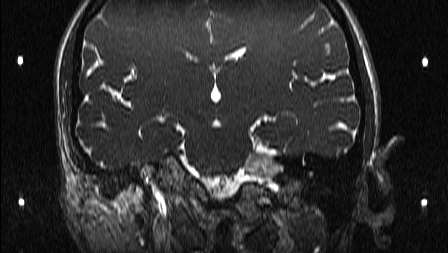
Stereotactic planning MRI (1.5 T), 42-year-old female patient, reformatted in the coronal plane from axial slices. Superior is up; the patient's left is on the viewer's right.
Coronal view 1/3 (anterior first), high-resolution T2-weighted (CISS).
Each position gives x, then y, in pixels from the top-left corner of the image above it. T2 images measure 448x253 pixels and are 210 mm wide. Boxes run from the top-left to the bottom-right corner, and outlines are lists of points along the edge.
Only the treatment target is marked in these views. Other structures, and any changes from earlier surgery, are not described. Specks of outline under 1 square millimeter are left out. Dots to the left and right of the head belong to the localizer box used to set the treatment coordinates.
Acoustic neuroma (vestibular schwannoma) on the left, box (x1=244 y1=153 x2=283 y2=178). Transverse 18 mm, craniocaudal 12 mm in this plane. Its signal is lower than that of CSF on this sequence.
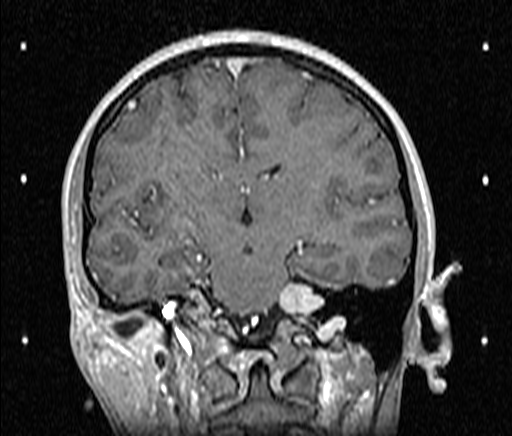
Contrast-enhanced T1-weighted, same coronal plane.
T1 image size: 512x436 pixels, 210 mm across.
The tumor on this image: box (x1=280 y1=284 x2=324 y2=313). Transverse 18 mm, craniocaudal 12 mm in this plane. Enhancement is strong and mostly uniform.
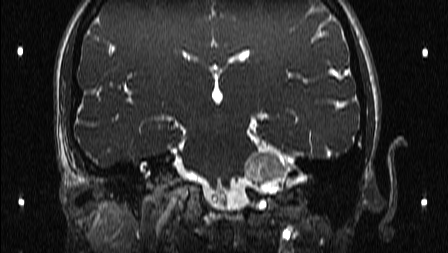
Coronal view 2/3 (anterior first), high-resolution T2-weighted (CISS).
The tumor on this image: box (x1=244 y1=152 x2=284 y2=184). Transverse 19 mm, craniocaudal 15 mm in this plane. Compared with the bright fluid it appears gray.
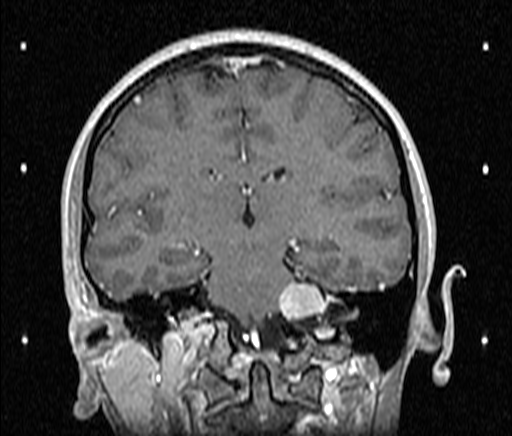
Contrast-enhanced T1-weighted, same coronal plane.
The tumor on this image: box (x1=279 y1=284 x2=325 y2=320). Transverse 19 mm, craniocaudal 15 mm in this plane. It enhances strongly and fairly evenly.
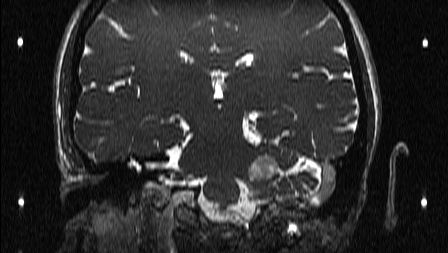
Coronal view 3/3 (anterior first), high-resolution T2-weighted (CISS).
The tumor on this image: box (x1=247 y1=156 x2=278 y2=180). Transverse 15 mm, craniocaudal 11 mm in this plane.
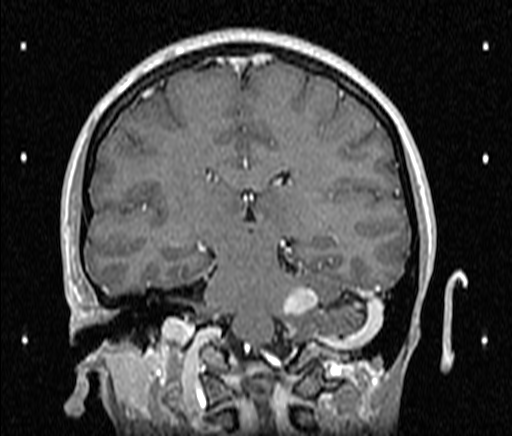
Contrast-enhanced T1-weighted, same coronal plane.
The tumor on this image: box (x1=283 y1=288 x2=318 y2=315). Transverse 14 mm, craniocaudal 11 mm in this plane. Enhancement is strong and mostly uniform.
From the outlines on all axial T1 slices, the tumor spans 20 mm from side to side, 18 mm from front to back and 15 mm from bottom to top; its volume is 2.4 cm³.